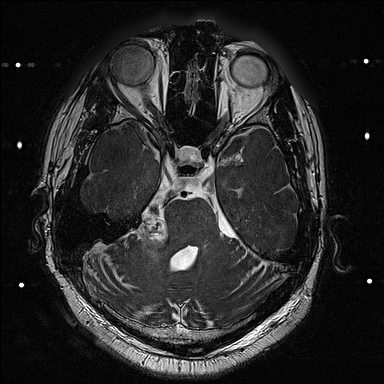
33-year-old man. Axial 1.5 T MRI through the skull base and posterior fossa, done to plan Gamma Knife treatment; right side of the patient on the left.
High-resolution T2-weighted image, slice 32/40 from the bottom; slice spacing 1.5 mm.
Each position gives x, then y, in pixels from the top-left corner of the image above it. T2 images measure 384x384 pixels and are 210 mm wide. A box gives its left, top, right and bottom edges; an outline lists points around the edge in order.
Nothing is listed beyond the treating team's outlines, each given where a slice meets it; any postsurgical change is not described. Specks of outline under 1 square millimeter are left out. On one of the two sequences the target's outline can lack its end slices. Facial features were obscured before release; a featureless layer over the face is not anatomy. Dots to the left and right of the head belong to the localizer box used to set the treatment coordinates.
On the patient's right side there is a vestibular schwannoma: outline (x=167, y=224), (x=166, y=230), (x=162, y=240), (x=157, y=243), (x=149, y=242), (x=143, y=239), (x=136, y=230), (x=142, y=220), (x=150, y=217), (x=162, y=219). Longest in-plane diameter 17 mm, perpendicular width 15 mm.
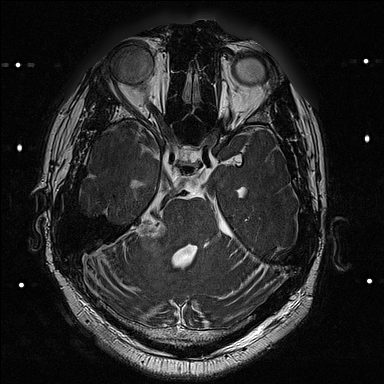
Slice 33 of 40, high-resolution T2-weighted.
Tumor: outline (x=164, y=226), (x=162, y=231), (x=151, y=236), (x=141, y=234), (x=139, y=231), (x=136, y=230), (x=137, y=226), (x=144, y=221), (x=148, y=220), (x=160, y=220), (x=163, y=222). Longest in-plane diameter 15 mm, perpendicular width 8.9 mm. It is darker than the cerebrospinal fluid.
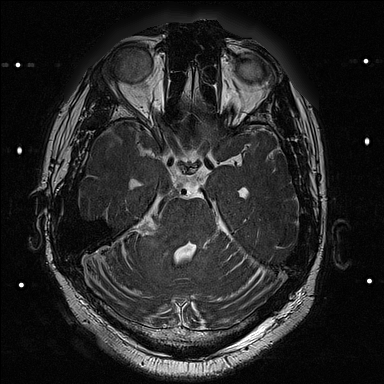
Slice 34 of 40, high-resolution T2-weighted.
Tumor: outline (x=155, y=229), (x=154, y=233), (x=144, y=232), (x=140, y=230), (x=140, y=225), (x=142, y=223), (x=148, y=223). Longest in-plane diameter 8.8 mm, perpendicular width 5.4 mm.
These levels pass through the upper part of the tumor, which is 22 mm tall in all.